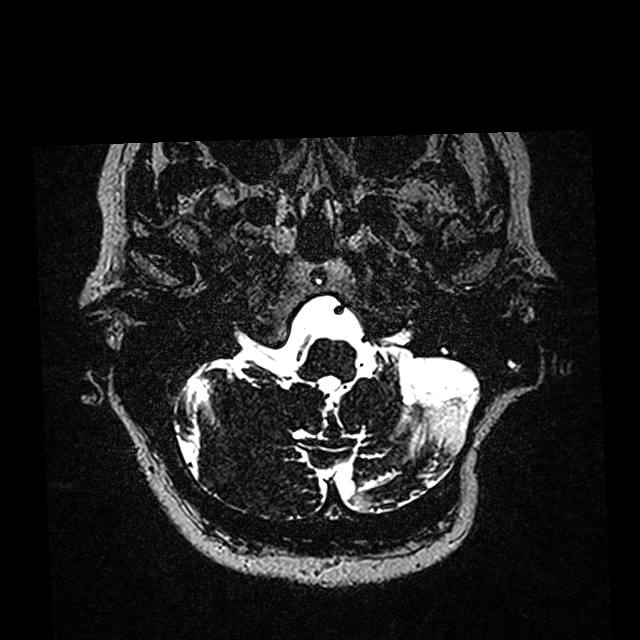
Axial MRI of the internal auditory canals at 1.5 T in a woman, from routine clinical care. The patient's right is on the left of the image.
T2-weighted 3D SPACE image, slice 41/80 from the bottom; slice spacing 0.6 mm.
Findings:
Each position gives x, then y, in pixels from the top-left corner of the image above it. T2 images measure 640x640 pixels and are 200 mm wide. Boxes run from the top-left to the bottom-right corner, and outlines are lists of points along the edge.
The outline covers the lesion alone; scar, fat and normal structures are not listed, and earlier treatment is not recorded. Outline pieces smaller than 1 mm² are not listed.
Left vestibular schwannoma (acoustic neuroma): box {"x1": 363, "y1": 335, "x2": 380, "y2": 344}. On this slice it is 5.3 mm along its longest axis and 2.7 mm across. The tumor's outline begins on this slice and continues upward.
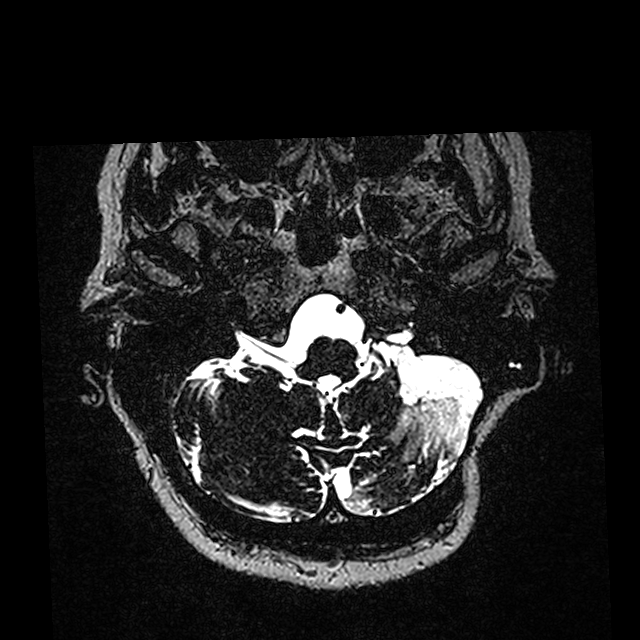
Slice 43 of 80, 1.2 mm higher.
Schwannoma, box {"x1": 366, "y1": 325, "x2": 384, "y2": 341}. On this slice it is 6.6 mm along its longest axis and 4.5 mm across.
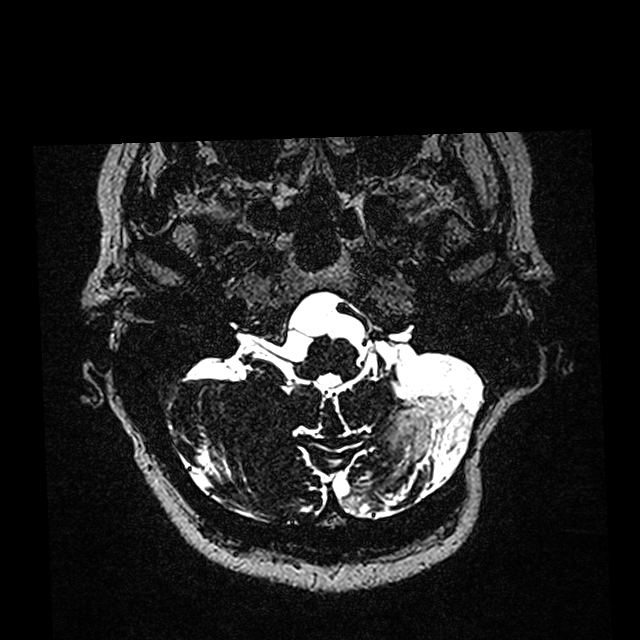
Slice 45 of 80, 1.2 mm higher.
Schwannoma, box {"x1": 369, "y1": 330, "x2": 387, "y2": 341}. On this slice it is 5.8 mm along its longest axis and 3.7 mm across.
Impression:
These levels pass through the lower part of a left vestibular schwannoma (acoustic neuroma) that spans 22 mm from bottom to top.